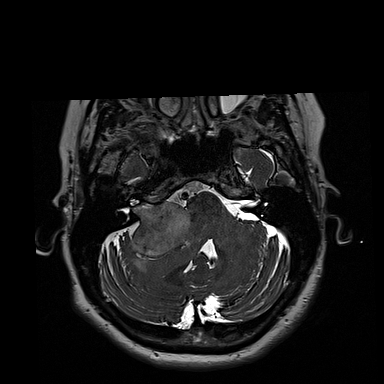
Routine MRI of the internal auditory meatuses and cerebellopontine angles, axial plane, 3 T, woman. The patient's left is on the viewer's right.
Slice 45 of 88, high-resolution T2-weighted (SPACE) (0.5 mm spacing, numbered from below).
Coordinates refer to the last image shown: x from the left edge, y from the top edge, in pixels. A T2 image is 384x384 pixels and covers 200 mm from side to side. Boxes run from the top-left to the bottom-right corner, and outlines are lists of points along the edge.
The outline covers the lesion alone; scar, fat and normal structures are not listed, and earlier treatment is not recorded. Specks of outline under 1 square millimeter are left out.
Vestibular schwannoma on the right, box {"left": 129, "top": 201, "right": 195, "bottom": 259}. Longest in-plane diameter 35 mm, perpendicular width 32 mm. It is darker than the cerebrospinal fluid.
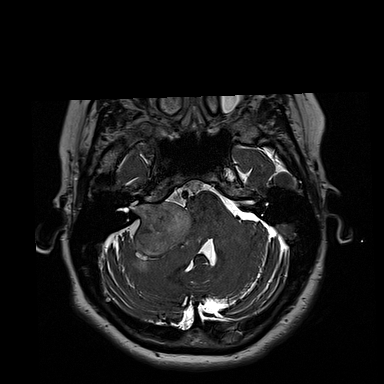
Slice 47 of 88, 1 mm higher.
Schwannoma, box {"left": 129, "top": 202, "right": 193, "bottom": 261}. Longest in-plane diameter 36 mm, perpendicular width 30 mm. Compared with the bright fluid it appears gray.
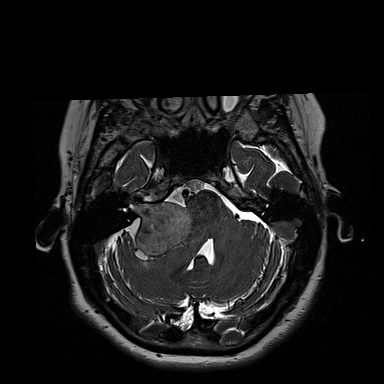
Slice 49 of 88, 1 mm higher.
Schwannoma, box {"left": 130, "top": 202, "right": 194, "bottom": 259}. Longest in-plane diameter 37 mm, perpendicular width 31 mm. Compared with the bright fluid it appears gray.
These levels pass through the middle part of a right vestibular schwannoma that spans 34 mm from bottom to top.